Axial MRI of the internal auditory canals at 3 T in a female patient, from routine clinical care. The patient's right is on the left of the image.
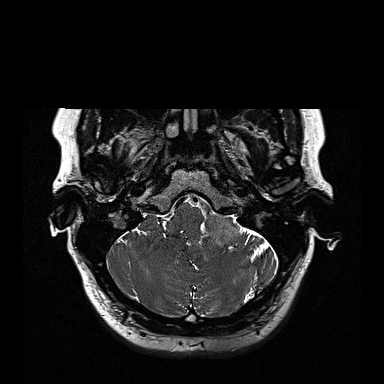
Slice 16 of 80, high-resolution T2-weighted (SPACE) (0.5 mm spacing, numbered from below).
Findings:
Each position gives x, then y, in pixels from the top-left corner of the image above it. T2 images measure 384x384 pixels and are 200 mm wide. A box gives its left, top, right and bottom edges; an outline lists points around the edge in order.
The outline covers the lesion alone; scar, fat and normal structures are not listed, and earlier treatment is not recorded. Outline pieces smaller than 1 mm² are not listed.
There is a left-sided vestibular schwannoma, box {"x1": 205, "y1": 214, "x2": 242, "y2": 253}. It measures 22 x 21 mm on this slice (longest diameter and the width at right angles to it). It is darker than the cerebrospinal fluid.
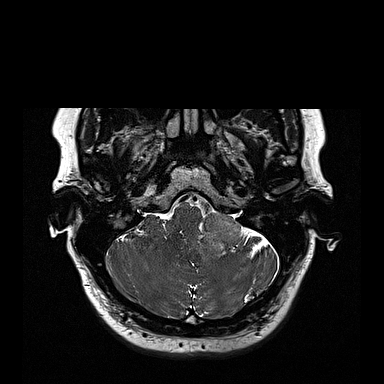
1 mm higher: slice 18/80.
Tumor: box {"x1": 200, "y1": 213, "x2": 241, "y2": 256}. It measures 24 x 23 mm on this slice (longest diameter and the width at right angles to it).
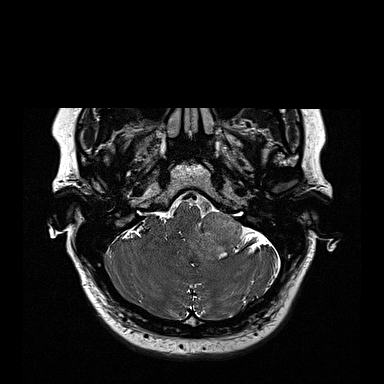
1 mm higher: slice 20/80.
Tumor: box {"x1": 197, "y1": 211, "x2": 243, "y2": 258}. It measures 26 x 23 mm on this slice (longest diameter and the width at right angles to it).
IMPRESSION:
These levels pass through the lower part of a left vestibular schwannoma that spans 35 mm from bottom to top.